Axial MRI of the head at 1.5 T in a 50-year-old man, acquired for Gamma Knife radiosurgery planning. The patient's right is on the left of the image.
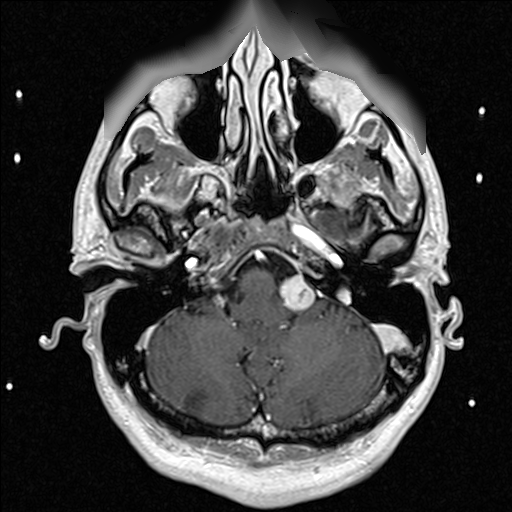
Contrast-enhanced T1-weighted, slice 34 of 120 (counted upward, 1.5 mm apart).
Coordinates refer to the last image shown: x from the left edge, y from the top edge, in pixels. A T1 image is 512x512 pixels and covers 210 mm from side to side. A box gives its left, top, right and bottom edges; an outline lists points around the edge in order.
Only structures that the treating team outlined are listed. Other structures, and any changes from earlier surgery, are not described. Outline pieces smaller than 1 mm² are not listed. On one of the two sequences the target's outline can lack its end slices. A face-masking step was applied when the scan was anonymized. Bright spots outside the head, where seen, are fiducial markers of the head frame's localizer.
Vestibular schwannoma on the left, outline (296 310), (287 307), (284 298), (281 295), (280 290), (286 281), (298 275), (303 278), (315 294), (313 302), (309 307), (303 310). On this slice it is 15 mm along its longest axis and 14 mm across. The lesion enhances.
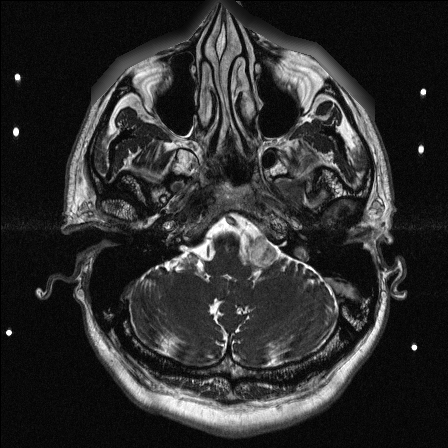
The matching heavily T2-weighted 3D CISS slice (30 of 80).
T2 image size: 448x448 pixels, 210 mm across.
Tumor: outline (276 254), (275 260), (270 264), (261 266), (253 263), (248 254), (249 246), (252 242), (261 236), (267 240), (274 249). On this slice it is 14 mm along its longest axis and 13 mm across. Its signal is lower than that of CSF on this sequence.
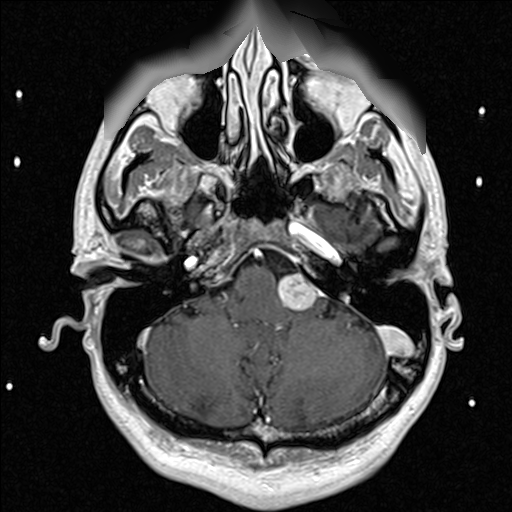
Contrast-enhanced T1-weighted, one slice higher (35/120).
Tumor: outline (316 294), (316 299), (311 306), (303 310), (293 309), (282 302), (278 292), (279 286), (281 280), (285 277), (301 274), (305 282), (314 290). On this slice it is 16 mm along its longest axis and 14 mm across. The lesion enhances fairly homogeneously.
Cochlea on the left, box {"x1": 337, "y1": 269, "x2": 349, "y2": 278}.
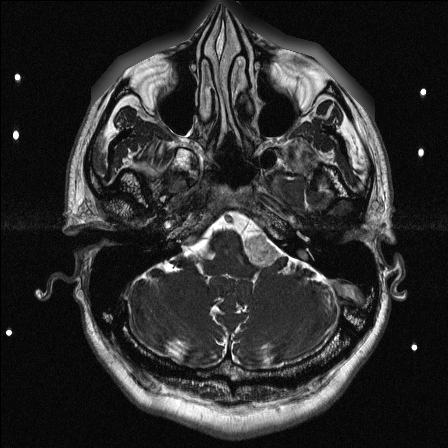
The matching heavily T2-weighted 3D CISS slice (31 of 80).
Tumor: outline (274 262), (265 266), (257 266), (253 264), (249 259), (245 251), (245 245), (248 241), (260 235), (265 236), (268 242), (275 248), (277 252), (277 256). On this slice it is 16 mm along its longest axis and 14 mm across. Compared with the bright fluid it appears gray.
Cochlea on the left, box {"x1": 297, "y1": 231, "x2": 305, "y2": 239}.
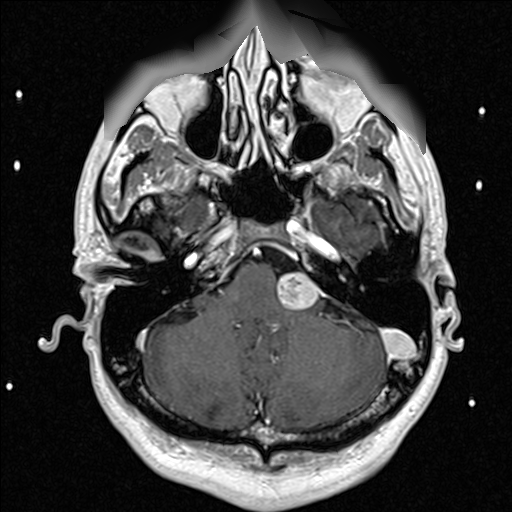
Contrast-enhanced T1-weighted, one slice higher (36/120).
Tumor: outline (318 291), (317 299), (310 307), (302 309), (290 309), (285 307), (279 298), (278 284), (281 277), (285 275), (301 273), (305 275), (315 285). On this slice it is 17 mm along its longest axis and 16 mm across.
Cochlea on the left, box {"x1": 336, "y1": 267, "x2": 350, "y2": 276}.
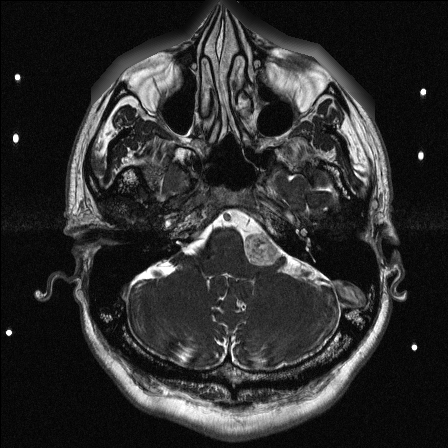
The matching heavily T2-weighted 3D CISS slice (32 of 80).
Tumor: outline (278 256), (274 262), (267 265), (256 265), (252 264), (248 260), (245 254), (244 249), (246 240), (252 235), (261 234), (265 234), (277 246), (279 250). On this slice it is 17 mm along its longest axis and 15 mm across. Compared with the bright fluid it appears gray.
Cochlea on the left, box {"x1": 295, "y1": 228, "x2": 307, "y2": 236}.
These levels pass through the lower part of the tumor, which is 22 mm tall in all.
At their closest over all slices, the outlines of the tumor and the cochlea are 2.1 mm apart.